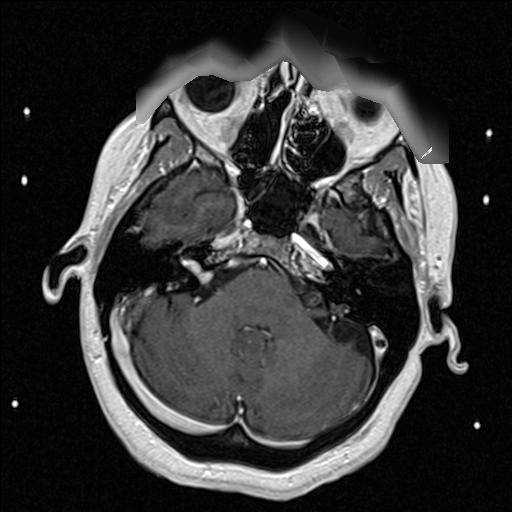
54-year-old female patient. Axial 1.5 T MRI through the skull base and posterior fossa, done to plan Gamma Knife treatment; right side of the patient on the left.
Contrast-enhanced T1-weighted image, slice 40/120 from the bottom; slice spacing 1.5 mm.
Findings:
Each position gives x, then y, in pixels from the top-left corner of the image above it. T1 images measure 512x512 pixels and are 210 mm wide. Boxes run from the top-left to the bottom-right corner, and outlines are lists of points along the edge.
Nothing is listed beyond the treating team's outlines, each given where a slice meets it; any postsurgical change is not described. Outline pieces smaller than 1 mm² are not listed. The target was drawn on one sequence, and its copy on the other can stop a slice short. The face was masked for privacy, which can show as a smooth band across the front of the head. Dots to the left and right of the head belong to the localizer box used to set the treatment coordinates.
There is a right-sided acoustic neuroma (vestibular schwannoma), outline [212, 278], [207, 283], [202, 283], [197, 276], [189, 267], [182, 264], [181, 263], [182, 260], [192, 260], [196, 262], [201, 267], [202, 272], [212, 273], [213, 275]. Longest in-plane diameter 14 mm, perpendicular width 6.2 mm. Enhancement is strong and mostly uniform.
Cochlea on the right, box left=183, top=251, right=194, bottom=257.
Summary:
This level passes through the lower part of a right acoustic neuroma (vestibular schwannoma) that spans 7.5 mm from bottom to top.
At their closest over all slices, the outlines of the tumor and the cochlea are 1.3 mm apart.